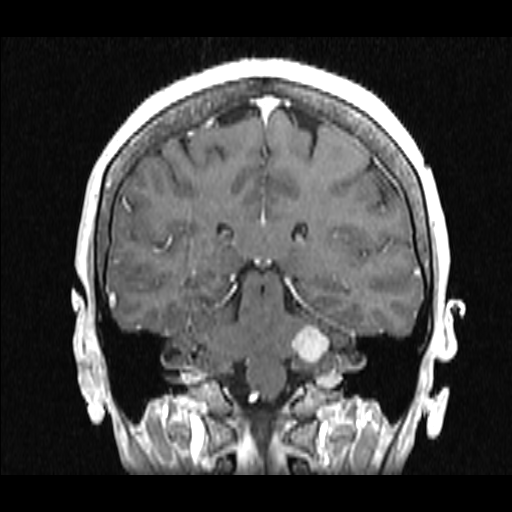
Coronal 1.5 T MRI through the temporal bones and posterior fossa of a woman; standard radiological display. These are multiplanar reformats.
Contrast-enhanced T1-weighted, slice 36 of 50 (counted from the front, 1 mm apart).
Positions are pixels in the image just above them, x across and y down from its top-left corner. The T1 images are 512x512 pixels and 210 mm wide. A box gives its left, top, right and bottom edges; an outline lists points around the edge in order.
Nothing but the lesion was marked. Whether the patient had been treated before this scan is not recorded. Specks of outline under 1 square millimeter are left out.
Left acoustic neuroma (vestibular schwannoma): outline (x=301, y=326), (x=295, y=338), (x=292, y=340), (x=293, y=351), (x=297, y=352), (x=300, y=362), (x=308, y=363), (x=309, y=366), (x=315, y=366), (x=321, y=359), (x=324, y=359), (x=325, y=352), (x=329, y=350), (x=329, y=339), (x=316, y=326). On this slice it is 17 mm along its longest axis and 16 mm across. The lesion enhances fairly homogeneously.
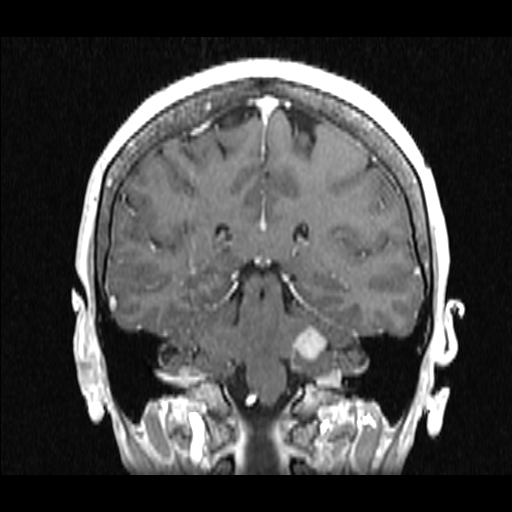
1 mm further back: slice 37/50.
Tumor: outline (x=304, y=326), (x=295, y=339), (x=293, y=348), (x=295, y=351), (x=299, y=352), (x=302, y=362), (x=314, y=362), (x=316, y=359), (x=320, y=359), (x=322, y=352), (x=327, y=350), (x=327, y=339), (x=325, y=339), (x=314, y=326). On this slice it is 16 mm along its longest axis and 14 mm across. The lesion enhances fairly homogeneously.
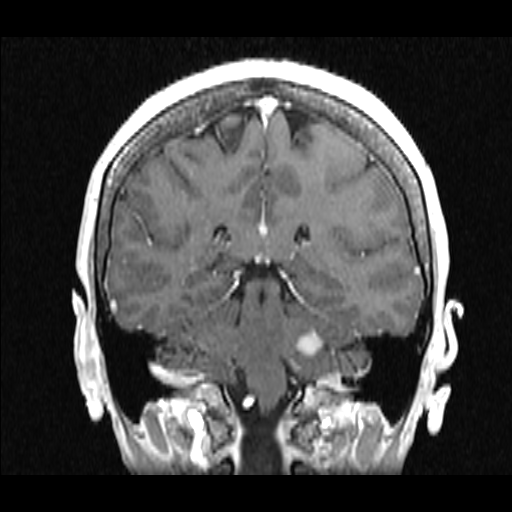
1 mm further back: slice 38/50.
Tumor: outline (x=306, y=329), (x=305, y=335), (x=302, y=336), (x=300, y=339), (x=297, y=339), (x=297, y=341), (x=294, y=344), (x=295, y=350), (x=301, y=351), (x=302, y=355), (x=317, y=356), (x=318, y=352), (x=324, y=350), (x=324, y=339), (x=319, y=338), (x=319, y=336), (x=314, y=331), (x=315, y=328). On this slice it is 13 mm along its longest axis and 12 mm across. Enhancement is strong and mostly uniform.
These levels pass through the back part of the tumor, which measures 18 mm from front to back in all.